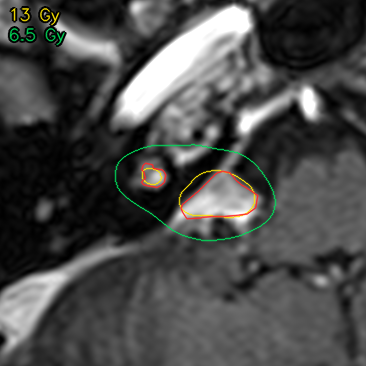
Gamma Knife treatment plan for a 46-year-old woman, shown on enlarged axial MRI (50 mm across). The patient's right is on the left of the image.
Lower level, post-gadolinium T1-weighted.
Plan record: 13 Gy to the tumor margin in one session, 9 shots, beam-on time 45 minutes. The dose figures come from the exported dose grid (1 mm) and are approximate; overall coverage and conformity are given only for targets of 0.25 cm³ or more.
Red: the target, a right vestibular schwannoma (acoustic neuroma). Yellow: the 13 Gy prescription isodose line. Green: the 6.5 Gy line, half the prescription. On this slice about 91% of the target is inside the prescription isodose.
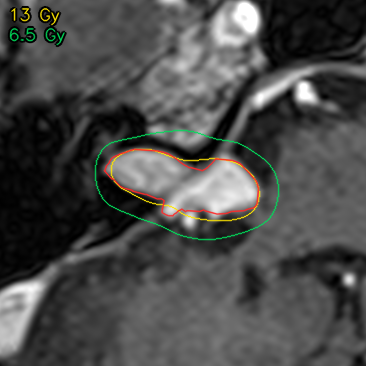
Level of the largest cross-section, post-gadolinium T1-weighted.
On this slice about 97% of the target is inside the prescription isodose.
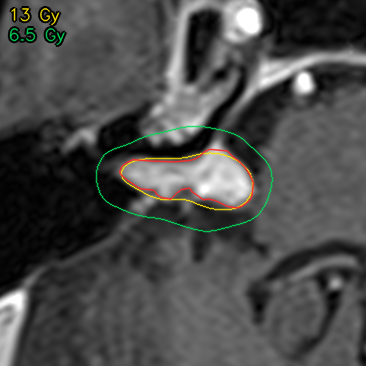
Upper level, post-gadolinium T1-weighted.
On this slice about 97% of the target is inside the prescription isodose.
The 13 Gy line is the 59% isodose (maximum about 22 Gy). It encloses 0.98 cm³ and covers about 95% of the 0.81 cm³ target, with selectivity near 0.78, a Paddick index near 0.74 and a gradient index near 2.9.